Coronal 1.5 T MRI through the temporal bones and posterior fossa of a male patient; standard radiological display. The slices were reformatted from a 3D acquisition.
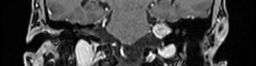
Slice 16 of 30, post-gadolinium T1-weighted (0.8 mm spacing, numbered from anterior to posterior).
FINDINGS:
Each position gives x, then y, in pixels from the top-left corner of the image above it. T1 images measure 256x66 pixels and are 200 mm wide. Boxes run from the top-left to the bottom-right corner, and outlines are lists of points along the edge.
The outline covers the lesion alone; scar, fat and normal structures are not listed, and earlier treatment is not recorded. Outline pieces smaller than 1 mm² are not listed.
There is a left-sided acoustic neuroma (vestibular schwannoma), outline (152,33), (154,33), (154,36), (157,37), (158,39), (162,39), (172,32), (171,31), (172,28), (166,26), (165,24), (156,23), (156,25), (153,26), (153,32). On this slice it is 16 mm along its longest axis and 13 mm across. The lesion enhances.
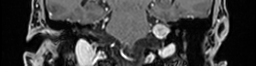
0.8 mm further back: slice 17/30.
The tumor on this image: outline (157,23), (156,26), (153,27), (153,32), (152,33), (158,39), (163,39), (168,34), (170,34), (170,32), (171,32), (170,28), (166,27), (164,24). On this slice it is 15 mm along its longest axis and 13 mm across. The lesion enhances fairly homogeneously.
Summary:
These levels pass through the middle part of a left acoustic neuroma (vestibular schwannoma) that spans 13 mm from front to back.